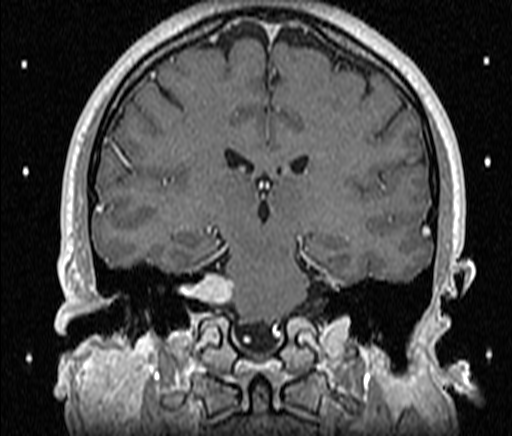
40-year-old male patient. Coronal views rebuilt from the axial 3D planning MRI (1.5 T), patient's right on the left.
Post-gadolinium T1-weighted, coronal plane 1 of 3, front to back.
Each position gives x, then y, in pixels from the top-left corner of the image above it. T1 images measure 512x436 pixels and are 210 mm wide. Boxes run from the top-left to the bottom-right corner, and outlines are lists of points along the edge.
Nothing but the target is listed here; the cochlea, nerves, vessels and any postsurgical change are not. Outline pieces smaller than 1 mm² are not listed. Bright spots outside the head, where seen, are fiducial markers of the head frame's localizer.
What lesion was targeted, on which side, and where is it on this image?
Right vestibular schwannoma: box left=179, top=273, right=233, bottom=305. Transverse 22 mm, craniocaudal 13 mm in this plane. It enhances strongly and fairly evenly.
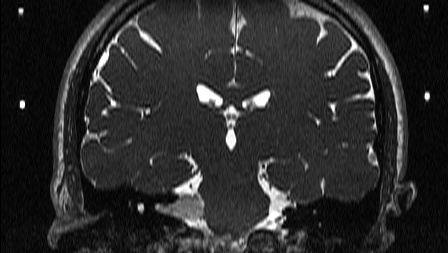
High-resolution T2-weighted (CISS), same coronal plane.
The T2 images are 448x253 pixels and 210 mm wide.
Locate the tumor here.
Schwannoma, box left=157, top=194, right=204, bottom=221. Transverse 22 mm, craniocaudal 13 mm in this plane. Its signal is lower than that of CSF on this sequence.
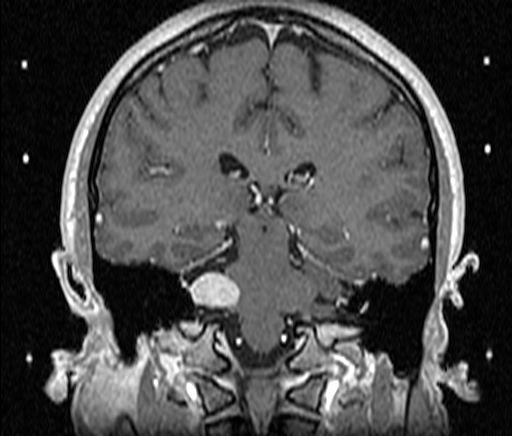
Post-gadolinium T1-weighted, coronal plane 2 of 3, front to back.
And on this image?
Schwannoma, box left=192, top=270, right=240, bottom=308. Transverse 20 mm, craniocaudal 16 mm in this plane.
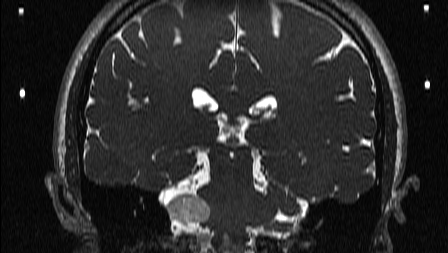
High-resolution T2-weighted (CISS), same coronal plane.
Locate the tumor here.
Schwannoma, box left=168, top=191, right=210, bottom=224. Transverse 20 mm, craniocaudal 15 mm in this plane.
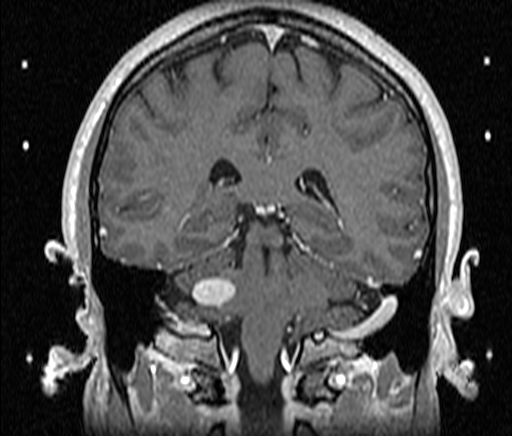
Post-gadolinium T1-weighted, coronal plane 3 of 3, front to back.
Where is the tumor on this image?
Schwannoma, box left=192, top=278, right=236, bottom=306. Transverse 18 mm, craniocaudal 11 mm in this plane. Enhancement is strong and mostly uniform.
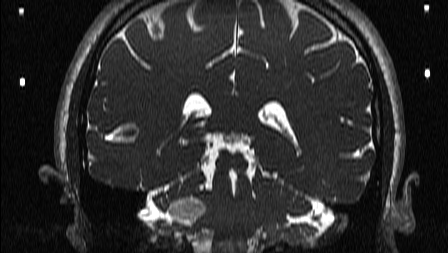
High-resolution T2-weighted (CISS), same coronal plane.
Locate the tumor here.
Schwannoma, box left=168, top=197, right=207, bottom=222. Transverse 18 mm, craniocaudal 12 mm in this plane. It is darker than the cerebrospinal fluid.
Overall extent on T1: 25 mm transverse, 22 mm anteroposterior, 16 mm craniocaudal. Volume 3.2 cm³.